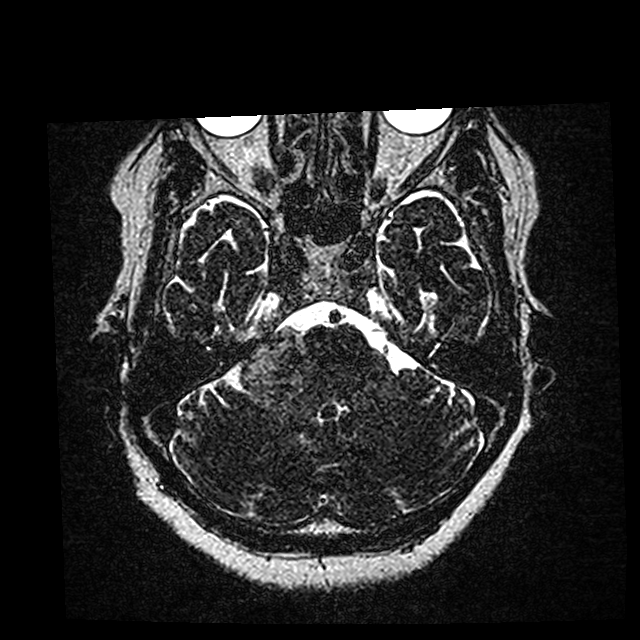
Routine clinical MRI of the inner ear region (axial, 1.5 T), female patient; right side of the patient on the left.
High-resolution T2-weighted (SPACE), slice 47 of 72 (counted upward, 0.6 mm apart).
Findings:
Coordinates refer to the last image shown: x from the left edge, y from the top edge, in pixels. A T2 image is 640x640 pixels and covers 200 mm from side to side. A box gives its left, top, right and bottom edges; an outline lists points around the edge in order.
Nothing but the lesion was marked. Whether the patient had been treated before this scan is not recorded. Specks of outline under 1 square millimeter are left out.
On the patient's right side there is a vestibular schwannoma (acoustic neuroma): box x1=240, y1=327, x2=317, y2=404. It measures 26 x 21 mm on this slice (longest diameter and the width at right angles to it). It is darker than the cerebrospinal fluid.
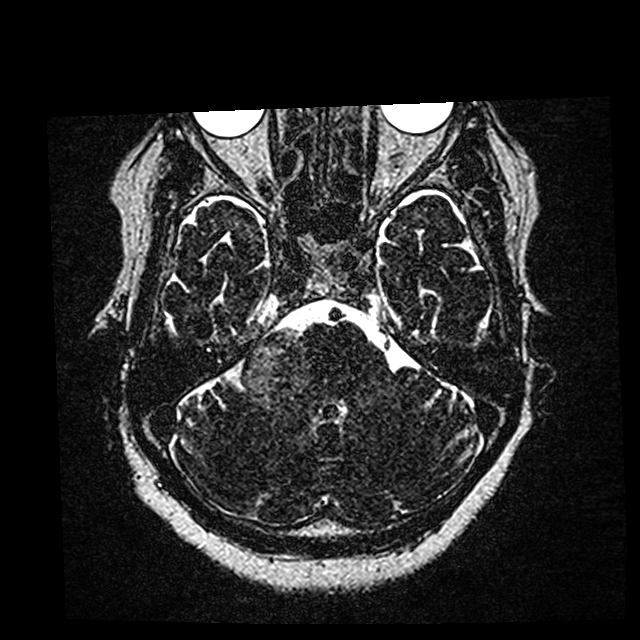
Slice 49 of 72.
The tumor on this image: box x1=242, y1=329, x2=312, y2=409. It measures 26 x 22 mm on this slice (longest diameter and the width at right angles to it). Compared with the bright fluid it appears gray.
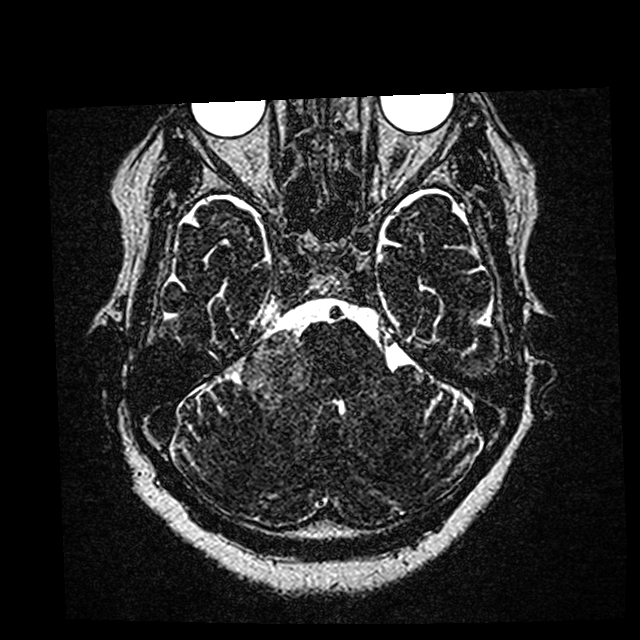
Slice 51 of 72.
The tumor on this image: box x1=243, y1=330, x2=311, y2=407. It measures 26 x 21 mm on this slice (longest diameter and the width at right angles to it).
IMPRESSION:
These levels pass through the middle part of a right vestibular schwannoma (acoustic neuroma) that spans 20 mm from bottom to top.